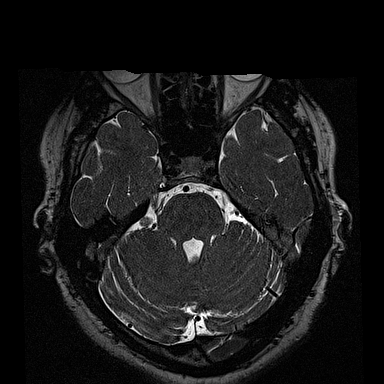
Routine MRI of the internal auditory meatuses and cerebellopontine angles, axial plane, 3 T, man. The patient's left is on the viewer's right.
Slice 44 of 56, heavily T2-weighted (0.5 mm spacing, numbered from below).
FINDINGS:
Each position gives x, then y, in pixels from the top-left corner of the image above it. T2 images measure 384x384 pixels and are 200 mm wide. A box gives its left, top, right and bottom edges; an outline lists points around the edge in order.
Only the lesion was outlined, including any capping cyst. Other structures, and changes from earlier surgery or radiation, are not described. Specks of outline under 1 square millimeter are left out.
There is a right-sided vestibular schwannoma (acoustic neuroma), box (x1=140 y1=218 x2=151 y2=227). Longest in-plane diameter 6.4 mm, perpendicular width 5.3 mm. Its signal is lower than that of CSF on this sequence.
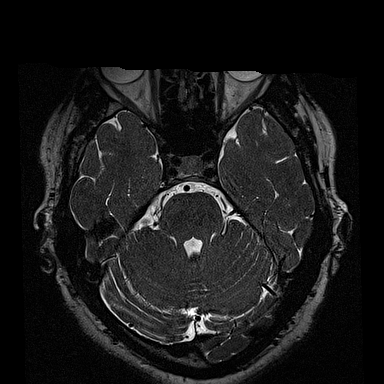
1 mm higher: slice 46/56.
The tumor on this image: box (x1=143 y1=219 x2=149 y2=222). Longest in-plane diameter 3.4 mm, perpendicular width 2 mm. This is the highest slice with a tumor outline.
Summary:
These levels pass through the upper part of the tumor, which is 12 mm tall in all.